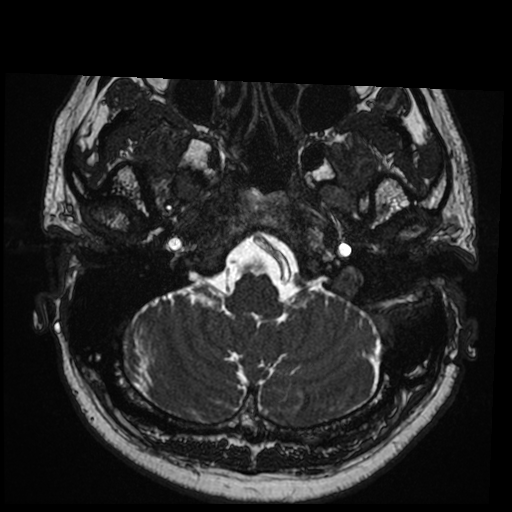
Axial MRI of the internal auditory canals at 1.5 T in a man, from routine clinical care. The patient's right is on the left of the image.
Heavily T2-weighted 3D FIESTA image, slice 42/116 from the bottom; slice spacing 0.5 mm.
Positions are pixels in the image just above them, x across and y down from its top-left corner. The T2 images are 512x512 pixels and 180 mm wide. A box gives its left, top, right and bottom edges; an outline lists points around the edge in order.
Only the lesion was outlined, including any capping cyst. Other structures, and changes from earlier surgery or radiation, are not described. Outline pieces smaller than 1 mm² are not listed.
There is a left-sided vestibular schwannoma (acoustic neuroma), box {"left": 296, "top": 277, "right": 307, "bottom": 288}. It measures 5.2 x 3.5 mm on this slice (longest diameter and the width at right angles to it). The tumor's outline begins on this slice and continues upward.
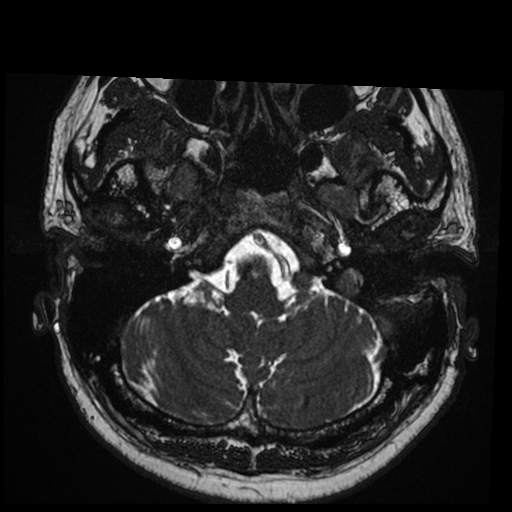
Slice 44 of 116, 1 mm higher.
The tumor on this image: box {"left": 293, "top": 272, "right": 311, "bottom": 289}. It measures 8.2 x 7.2 mm on this slice (longest diameter and the width at right angles to it). Compared with the bright fluid it appears gray.
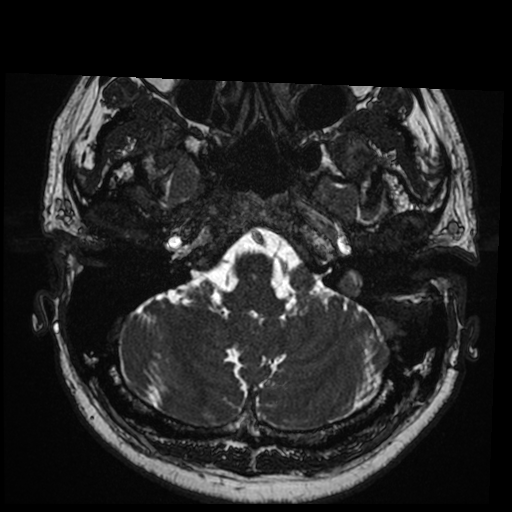
Slice 46 of 116, 1 mm higher.
The tumor on this image: box {"left": 290, "top": 265, "right": 314, "bottom": 291}. It measures 10 x 9.6 mm on this slice (longest diameter and the width at right angles to it).
These levels pass through the lower part of a left vestibular schwannoma (acoustic neuroma) that spans 16 mm from bottom to top.